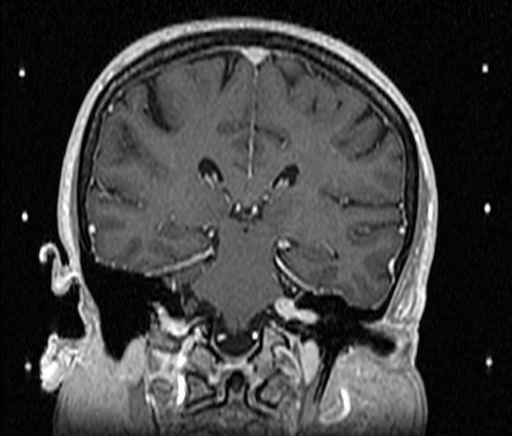
54-year-old female patient. Coronal views rebuilt from the axial 3D planning MRI (1.5 T), patient's right on the left.
Contrast-enhanced T1-weighted 3D gradient-echo, coronal plane.
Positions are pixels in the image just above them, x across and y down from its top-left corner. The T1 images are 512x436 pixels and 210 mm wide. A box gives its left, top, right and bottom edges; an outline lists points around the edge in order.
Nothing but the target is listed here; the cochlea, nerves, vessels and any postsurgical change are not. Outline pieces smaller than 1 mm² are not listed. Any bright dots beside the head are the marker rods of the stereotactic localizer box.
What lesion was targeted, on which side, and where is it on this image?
There is a left-sided vestibular schwannoma, box [275, 295, 316, 324]. It measures 17 mm from side to side and 12 mm from top to bottom in this plane. The lesion enhances fairly homogeneously.
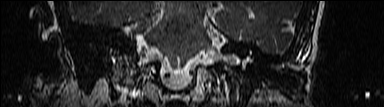
The same plane, thin-slice T2-weighted TSE.
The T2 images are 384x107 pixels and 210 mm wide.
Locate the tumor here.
The tumor on this image: box [206, 45, 237, 66]. It measures 17 mm from side to side and 11 mm from top to bottom in this plane.
From the outlines on all axial T1 slices, the tumor spans 18 mm from side to side, 13 mm from front to back and 12 mm from bottom to top; its volume is 0.85 cm³.